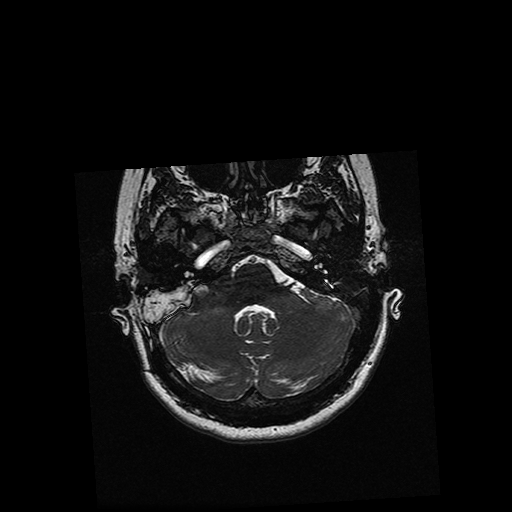
Routine clinical MRI of the inner ear region (axial, 1.5 T), female patient; right side of the patient on the left.
Heavily T2-weighted 3D FIESTA image, slice 68/164 from the bottom; slice spacing 0.4 mm.
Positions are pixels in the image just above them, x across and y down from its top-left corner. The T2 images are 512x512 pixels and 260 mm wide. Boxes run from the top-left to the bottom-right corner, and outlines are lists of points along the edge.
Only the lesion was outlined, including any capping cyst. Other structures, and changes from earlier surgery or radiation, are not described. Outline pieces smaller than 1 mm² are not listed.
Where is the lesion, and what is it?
Vestibular schwannoma (acoustic neuroma) on the right, box [209, 272, 235, 293]. On this slice it is 14 mm along its longest axis and 9.1 mm across. Compared with the bright fluid it appears gray.
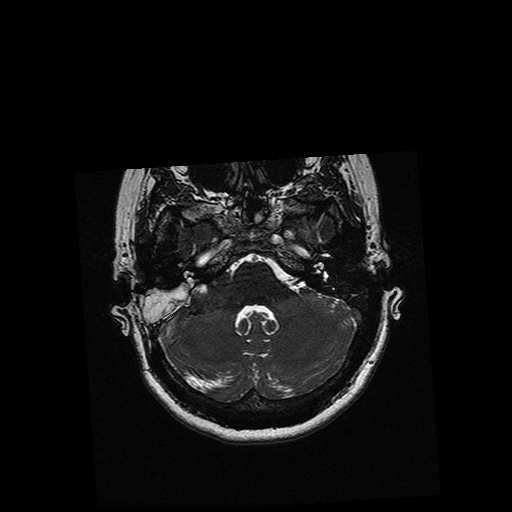
1.2 mm higher: slice 71/164.
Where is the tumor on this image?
Schwannoma, box [208, 273, 232, 292]. On this slice it is 14 mm along its longest axis and 8.7 mm across. Its signal is lower than that of CSF on this sequence.
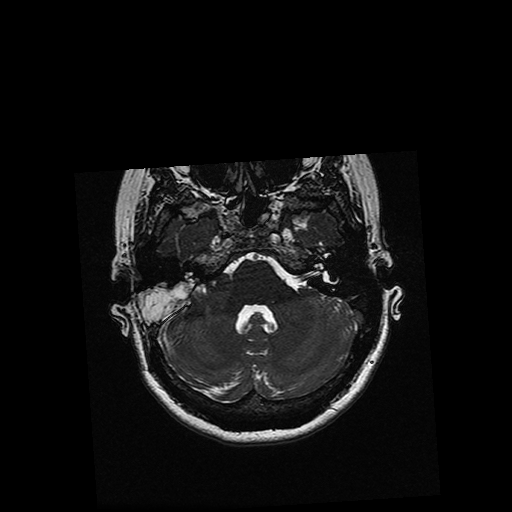
1.2 mm higher: slice 74/164.
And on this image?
Schwannoma, box [206, 273, 232, 293]. On this slice it is 14 mm along its longest axis and 9.1 mm across. Compared with the bright fluid it appears gray.
These levels pass through the lower part of a right vestibular schwannoma (acoustic neuroma) that spans 15 mm from bottom to top.